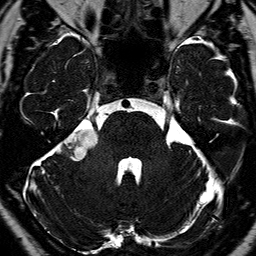
Routine clinical MRI of the inner ear region (axial, 1.5 T), male patient; right side of the patient on the left.
High-resolution T2-weighted (DRIVE), slice 28 of 40 (counted upward, 0.7 mm apart).
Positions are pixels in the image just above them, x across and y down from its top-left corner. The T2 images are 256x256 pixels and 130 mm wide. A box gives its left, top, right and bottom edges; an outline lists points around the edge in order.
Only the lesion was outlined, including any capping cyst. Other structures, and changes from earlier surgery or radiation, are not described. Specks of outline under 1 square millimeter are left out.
Acoustic neuroma (vestibular schwannoma) on the right, box [62, 129, 99, 162]. Longest in-plane diameter 20 mm, perpendicular width 16 mm.
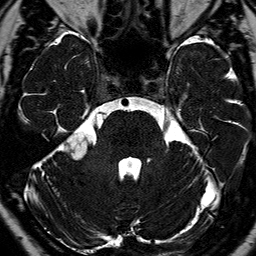
Slice 30 of 40, 1.4 mm higher.
Schwannoma, box [63, 130, 94, 161]. Longest in-plane diameter 16 mm, perpendicular width 15 mm.
These levels pass through the upper part of the tumor, which is 24 mm tall in all.